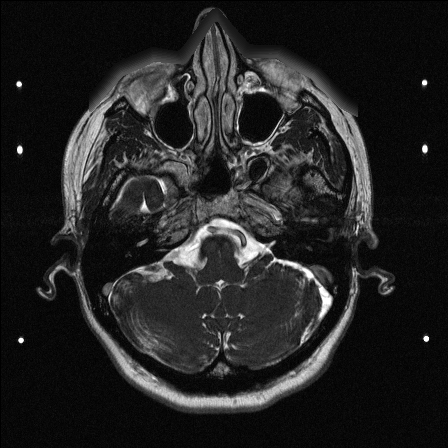
Stereotactic planning MRI (1.5 T), axial, 48-year-old female patient. Standard radiological display.
Thin-slice T2-weighted CISS image, slice 29/80 from the bottom; slice spacing 1.5 mm.
Findings:
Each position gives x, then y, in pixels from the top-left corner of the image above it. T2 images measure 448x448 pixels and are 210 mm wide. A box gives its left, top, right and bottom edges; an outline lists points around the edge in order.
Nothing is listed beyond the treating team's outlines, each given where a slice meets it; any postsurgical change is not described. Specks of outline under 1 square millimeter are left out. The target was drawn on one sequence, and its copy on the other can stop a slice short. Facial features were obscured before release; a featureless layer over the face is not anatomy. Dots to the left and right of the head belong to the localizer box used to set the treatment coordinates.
The right cochlea: box {"x1": 137, "y1": 239, "x2": 147, "y2": 246}.
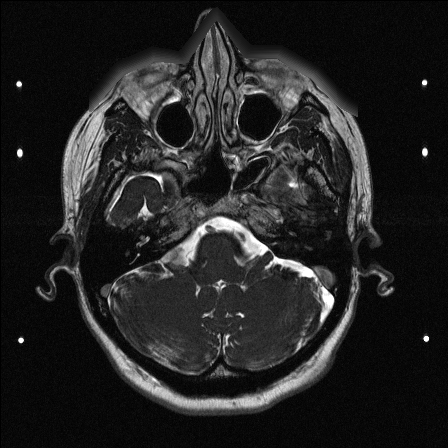
Next slice up, thin-slice T2-weighted CISS (30 of 80).
Vestibular schwannoma (acoustic neuroma) on the right, box {"x1": 164, "y1": 247, "x2": 184, "y2": 266}. It measures 9.6 x 8.7 mm on this slice (longest diameter and the width at right angles to it). Compared with the bright fluid it appears gray.
The right cochlea: 2 parts, box {"x1": 137, "y1": 236, "x2": 150, "y2": 247}; box {"x1": 141, "y1": 236, "x2": 144, "y2": 239}.
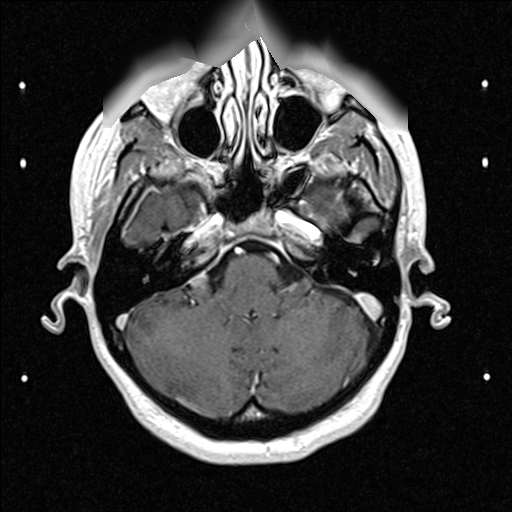
The matching T1-weighted with contrast slice (32 of 120).
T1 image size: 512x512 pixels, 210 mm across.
The tumor on this image: box {"x1": 189, "y1": 273, "x2": 210, "y2": 289}. It measures 8.6 x 6.3 mm on this slice (longest diameter and the width at right angles to it). The lesion enhances. This is the lowest slice with a tumor outline.
The right cochlea: box {"x1": 157, "y1": 261, "x2": 170, "y2": 272}.
IMPRESSION:
These levels pass through the lower part of a right vestibular schwannoma (acoustic neuroma) that spans 14 mm from bottom to top.
At their closest over all slices, the outlines of the tumor and the cochlea are 1.9 mm apart.